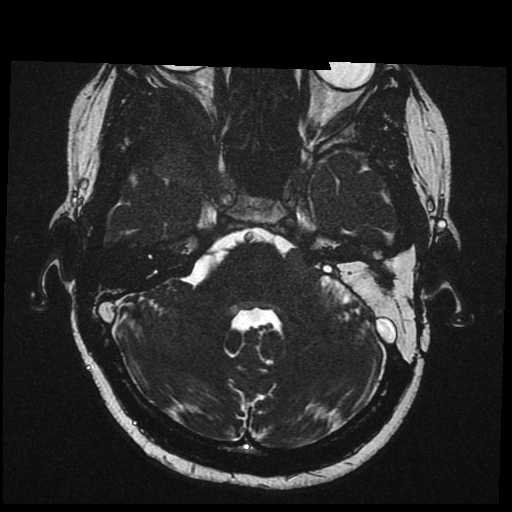
Axial MRI of the internal auditory canals at 1.5 T in a woman, from routine clinical care. The patient's right is on the left of the image.
High-resolution T2-weighted (FIESTA), slice 39 of 64 (counted upward, 0.5 mm apart).
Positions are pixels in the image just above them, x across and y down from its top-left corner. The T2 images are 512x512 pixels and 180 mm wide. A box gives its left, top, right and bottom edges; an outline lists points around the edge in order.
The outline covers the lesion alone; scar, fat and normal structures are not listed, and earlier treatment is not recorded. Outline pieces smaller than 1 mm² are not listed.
On the patient's left side there is an acoustic neuroma (vestibular schwannoma): box (x1=287 y1=249 x2=322 y2=280). It measures 15 x 9 mm on this slice (longest diameter and the width at right angles to it). It is darker than the cerebrospinal fluid.
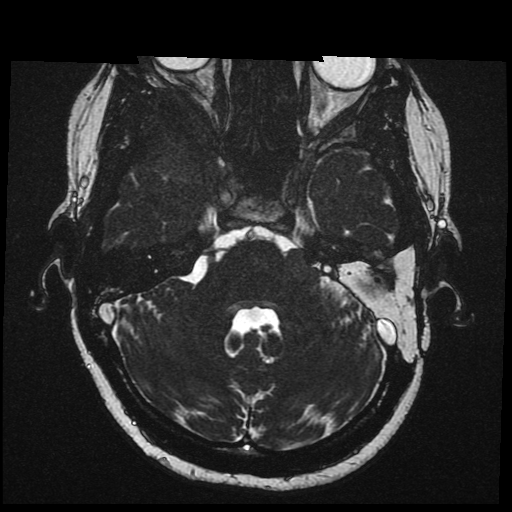
Slice 41 of 64, 1 mm higher.
Tumor: box (x1=287 y1=249 x2=321 y2=281). It measures 15 x 8.6 mm on this slice (longest diameter and the width at right angles to it). It is darker than the cerebrospinal fluid.
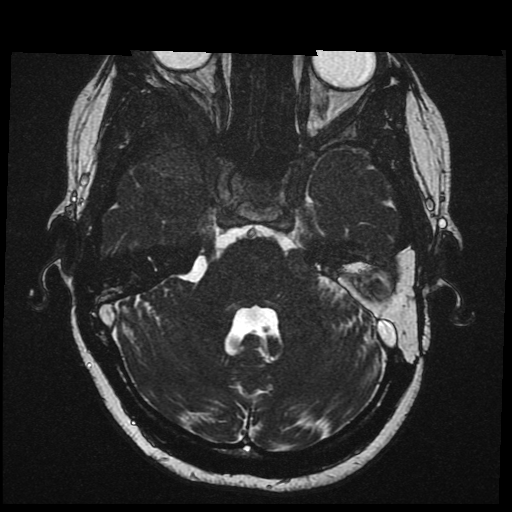
Slice 43 of 64, 1 mm higher.
Tumor: box (x1=289 y1=250 x2=316 y2=279). It measures 13 x 7.8 mm on this slice (longest diameter and the width at right angles to it). Compared with the bright fluid it appears gray.
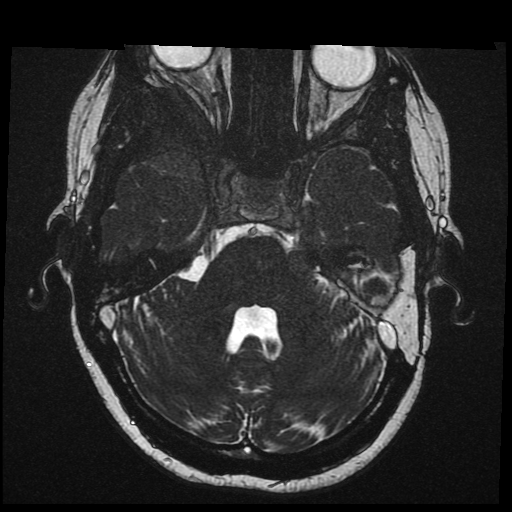
Slice 45 of 64, 1 mm higher.
Tumor: box (x1=288 y1=251 x2=312 y2=279). It measures 12 x 6.1 mm on this slice (longest diameter and the width at right angles to it). Its signal is lower than that of CSF on this sequence.
These levels pass through the upper part of the tumor, which is 18 mm tall in all.